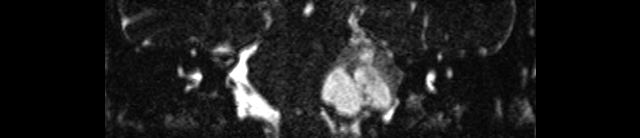
Routine MRI of the internal auditory meatuses and cerebellopontine angles, coronal plane, 1.5 T, male patient. The patient's left is on the viewer's right. The slices were reformatted from a 3D acquisition.
Heavily T2-weighted, slice 34 of 100 (counted from the front, 0.4 mm apart).
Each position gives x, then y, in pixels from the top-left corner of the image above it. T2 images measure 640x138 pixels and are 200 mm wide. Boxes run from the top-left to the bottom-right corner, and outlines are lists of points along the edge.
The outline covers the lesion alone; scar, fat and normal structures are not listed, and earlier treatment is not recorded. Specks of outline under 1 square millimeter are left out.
Vestibular schwannoma (acoustic neuroma) on the left, outline [392, 55], [366, 44], [355, 44], [338, 52], [318, 88], [324, 106], [329, 108], [329, 118], [341, 123], [354, 123], [372, 117], [388, 117], [388, 111], [396, 103], [393, 98], [395, 89], [403, 77], [402, 69], [396, 66]. It measures 28 x 25 mm on this slice (longest diameter and the width at right angles to it).
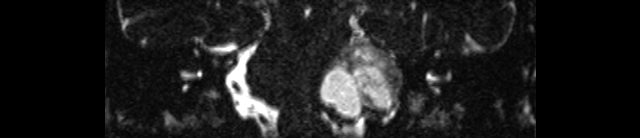
Slice 37 of 100, 1.2 mm further back.
The tumor on this image: outline [340, 49], [320, 79], [318, 88], [322, 106], [328, 108], [328, 118], [339, 123], [356, 123], [392, 117], [400, 103], [397, 97], [403, 76], [395, 55], [367, 41], [356, 41]. It measures 29 x 27 mm on this slice (longest diameter and the width at right angles to it).
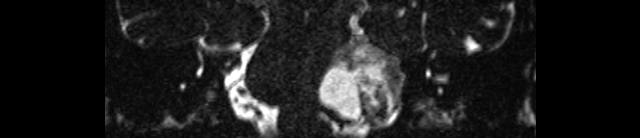
Slice 40 of 100, 1.2 mm further back.
The tumor on this image: outline [340, 47], [331, 57], [330, 67], [318, 86], [319, 100], [326, 108], [327, 118], [338, 123], [387, 123], [403, 103], [400, 97], [405, 86], [402, 82], [404, 73], [397, 55], [368, 40], [353, 41]. It measures 29 x 28 mm on this slice (longest diameter and the width at right angles to it).
These levels pass through the front part of the tumor, which measures 34 mm from front to back in all.